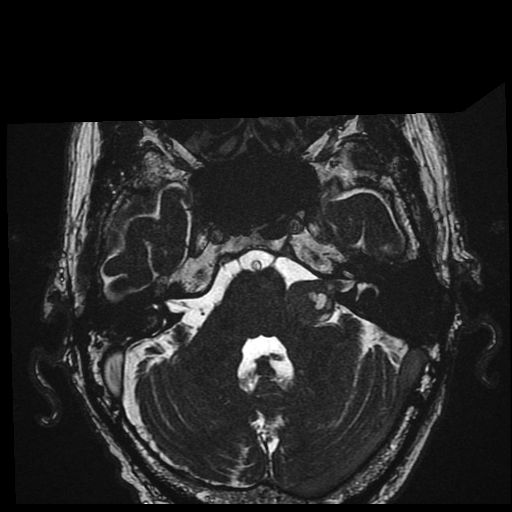
Routine clinical MRI of the inner ear region (axial, 1.5 T), man; right side of the patient on the left.
Heavily T2-weighted 3D FIESTA image, slice 35/64 from the bottom; slice spacing 0.5 mm.
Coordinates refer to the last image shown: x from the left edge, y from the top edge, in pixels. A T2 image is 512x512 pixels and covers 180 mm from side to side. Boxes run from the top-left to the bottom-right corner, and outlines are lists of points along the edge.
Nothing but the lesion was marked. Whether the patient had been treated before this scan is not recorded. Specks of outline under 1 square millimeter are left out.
There is a left-sided vestibular schwannoma, box x1=285, y1=280, x2=343, y2=325. It measures 23 x 18 mm on this slice (longest diameter and the width at right angles to it). It is darker than the cerebrospinal fluid.
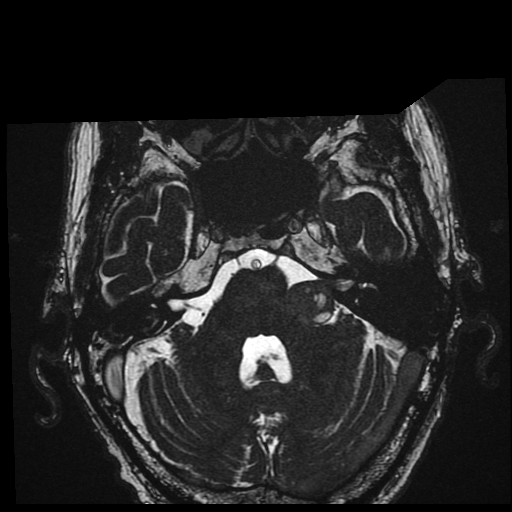
Slice 37 of 64, 1 mm higher.
Tumor: box x1=286, y1=279, x2=337, y2=325. It measures 21 x 18 mm on this slice (longest diameter and the width at right angles to it). Compared with the bright fluid it appears gray.
These levels pass through the middle part of a left vestibular schwannoma that spans 17 mm from bottom to top.